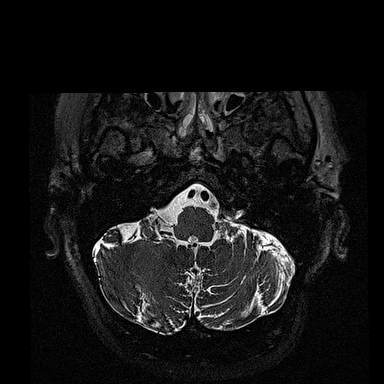
Axial 3 T MRI through the temporal bones and posterior fossa of a male patient; standard radiological display.
High-resolution T2-weighted (SPACE), slice 12 of 60 (counted upward, 0.5 mm apart).
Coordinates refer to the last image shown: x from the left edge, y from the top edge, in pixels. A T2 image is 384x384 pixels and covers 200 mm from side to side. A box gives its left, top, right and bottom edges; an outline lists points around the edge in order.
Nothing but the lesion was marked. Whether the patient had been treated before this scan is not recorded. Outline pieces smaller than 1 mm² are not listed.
Left vestibular schwannoma: box {"left": 222, "top": 209, "right": 234, "bottom": 217}. On this slice it is 7.4 mm along its longest axis and 4.1 mm across. The tumor's outline begins on this slice and continues upward.
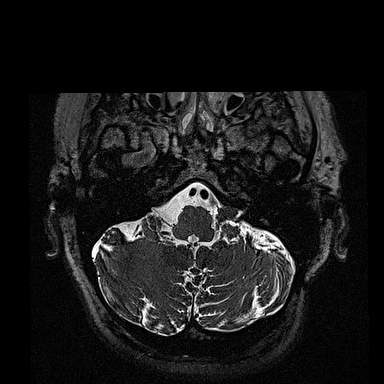
1 mm higher: slice 14/60.
Schwannoma, box {"left": 218, "top": 206, "right": 238, "bottom": 223}. On this slice it is 12 mm along its longest axis and 8.2 mm across. It is darker than the cerebrospinal fluid.
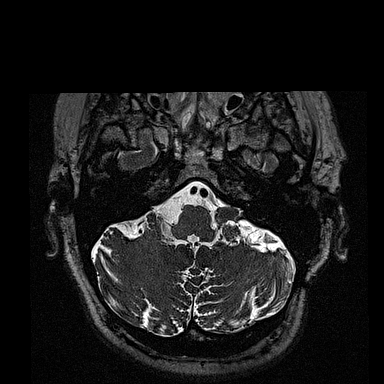
1 mm higher: slice 16/60.
Schwannoma, box {"left": 216, "top": 207, "right": 239, "bottom": 225}. On this slice it is 13 mm along its longest axis and 8.9 mm across.
These levels pass through the lower part of a left vestibular schwannoma that spans 21 mm from bottom to top.